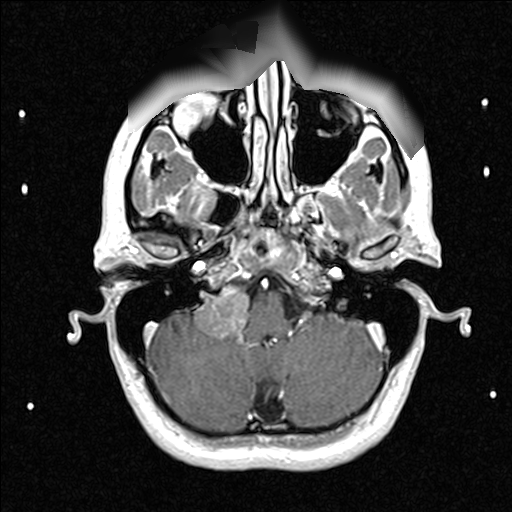
Axial MRI of the head at 1.5 T in a 37-year-old female patient, acquired for Gamma Knife radiosurgery planning. The patient's right is on the left of the image.
Post-gadolinium T1-weighted, slice 35 of 120 (counted upward, 1.5 mm apart).
Findings:
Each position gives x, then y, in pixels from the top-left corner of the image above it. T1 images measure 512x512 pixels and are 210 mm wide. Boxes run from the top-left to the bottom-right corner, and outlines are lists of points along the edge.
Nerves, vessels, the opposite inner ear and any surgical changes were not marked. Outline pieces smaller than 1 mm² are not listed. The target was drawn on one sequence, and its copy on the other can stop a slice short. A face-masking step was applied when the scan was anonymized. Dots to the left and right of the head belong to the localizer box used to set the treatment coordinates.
Right acoustic neuroma (vestibular schwannoma): outline [204, 293], [216, 297], [241, 293], [248, 296], [248, 317], [243, 329], [228, 334], [222, 339], [204, 332], [194, 319], [195, 311], [204, 303]. On this slice it is 24 mm along its longest axis and 20 mm across. It enhances strongly and fairly evenly.
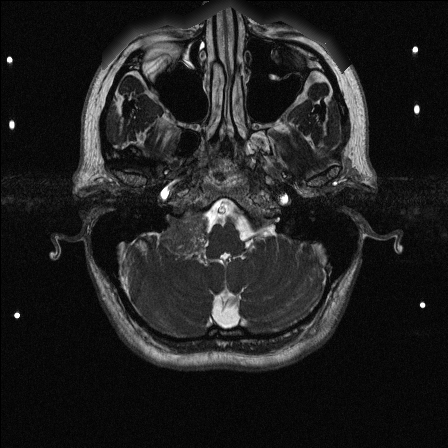
Thin-slice T2-weighted CISS image at about the same level (slice 20 of 80).
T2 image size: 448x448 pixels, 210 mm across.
Schwannoma, outline [208, 224], [207, 237], [203, 248], [187, 256], [174, 253], [162, 240], [162, 234], [172, 224], [172, 218], [181, 221], [197, 218], [205, 220]. On this slice it is 23 mm along its longest axis and 19 mm across. It is darker than the cerebrospinal fluid.
IMPRESSION:
This level passes through the lower part of a right acoustic neuroma (vestibular schwannoma) that spans 24 mm from bottom to top.